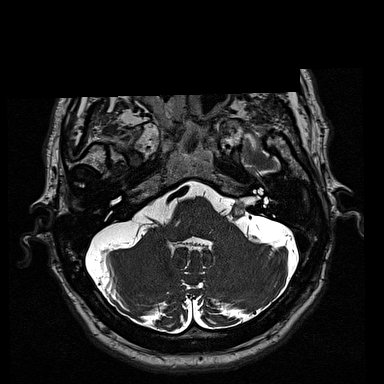
Routine clinical MRI of the inner ear region (axial, 3 T), man; right side of the patient on the left.
High-resolution T2-weighted (SPACE) image, slice 14/60 from the bottom; slice spacing 0.5 mm.
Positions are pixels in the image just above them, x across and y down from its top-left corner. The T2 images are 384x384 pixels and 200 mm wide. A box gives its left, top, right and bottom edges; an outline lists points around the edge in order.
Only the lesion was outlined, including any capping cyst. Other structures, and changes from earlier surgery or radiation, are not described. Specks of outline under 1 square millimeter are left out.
Left vestibular schwannoma: outline (235,201), (235,203), (232,205), (232,208), (231,208), (230,212), (231,212), (232,216), (235,218), (236,217), (243,217), (245,215), (245,206), (244,206), (243,202). Longest in-plane diameter 9.3 mm, perpendicular width 8.4 mm. Its signal is lower than that of CSF on this sequence.
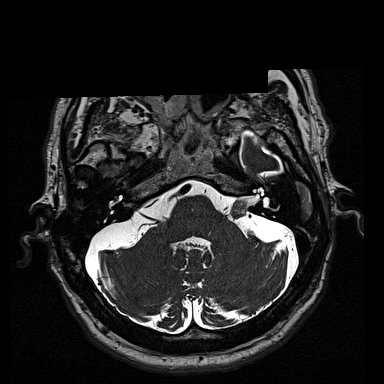
Slice 16 of 60, 1 mm higher.
Schwannoma, outline (246,201), (237,199), (233,202), (233,204), (231,206), (231,217), (232,218), (239,219), (239,218), (242,218), (243,216), (245,216), (246,211), (247,211). Longest in-plane diameter 11 mm, perpendicular width 9.4 mm.
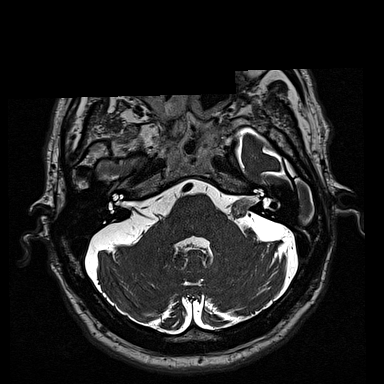
Slice 18 of 60, 1 mm higher.
Schwannoma, outline (257,203), (251,200), (247,200), (245,198), (236,200), (235,203), (231,205), (232,217), (234,217), (235,219), (245,217), (247,215), (247,211), (249,210), (249,208). Longest in-plane diameter 15 mm, perpendicular width 9.9 mm. Its signal is lower than that of CSF on this sequence.
Largest axial size 15 x 9.9 mm, craniocaudal extent 9 mm, volume 0.53 cm³ (from the T2 outlines on all slices).